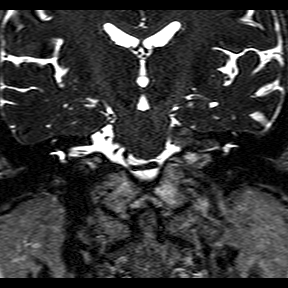
Routine MRI of the internal auditory meatuses and cerebellopontine angles, coronal plane, 1.5 T, woman. The patient's left is on the viewer's right. The slices are somewhat oblique; heights and depths follow the stack.
Slice 23 of 45, high-resolution T2-weighted (DRIVE) (0.7 mm spacing, numbered from anterior to posterior).
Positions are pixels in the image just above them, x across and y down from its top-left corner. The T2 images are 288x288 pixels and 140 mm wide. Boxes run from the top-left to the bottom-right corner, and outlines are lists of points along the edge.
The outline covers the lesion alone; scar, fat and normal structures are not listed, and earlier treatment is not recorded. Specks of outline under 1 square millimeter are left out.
On the patient's left side there is a vestibular schwannoma (acoustic neuroma): outline [168, 131], [169, 134], [171, 134], [171, 144], [185, 148], [214, 147], [214, 144], [206, 144], [206, 142], [203, 141], [203, 138], [193, 138], [193, 134], [189, 129], [184, 128], [184, 126], [172, 127], [172, 129]. It measures 24 x 10 mm on this slice (longest diameter and the width at right angles to it). It is darker than the cerebrospinal fluid.
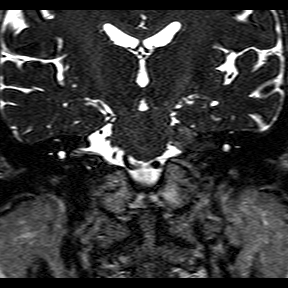
Slice 25 of 45.
Schwannoma, outline [167, 131], [171, 140], [170, 145], [182, 149], [183, 152], [188, 148], [199, 150], [199, 148], [215, 147], [211, 144], [203, 144], [202, 141], [194, 138], [192, 130], [186, 125], [176, 125]. It measures 24 x 13 mm on this slice (longest diameter and the width at right angles to it).
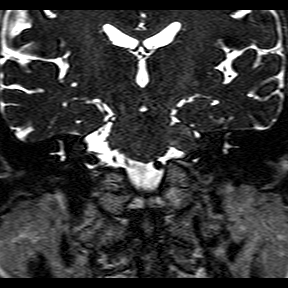
Slice 27 of 45.
Schwannoma, outline [166, 132], [169, 141], [171, 141], [171, 144], [169, 145], [183, 152], [200, 150], [201, 146], [211, 146], [197, 142], [193, 130], [182, 123], [176, 123], [175, 126], [170, 127], [170, 130]. It measures 23 x 13 mm on this slice (longest diameter and the width at right angles to it).
These levels pass through the front part of a left vestibular schwannoma (acoustic neuroma) that spans 17 mm from front to back.